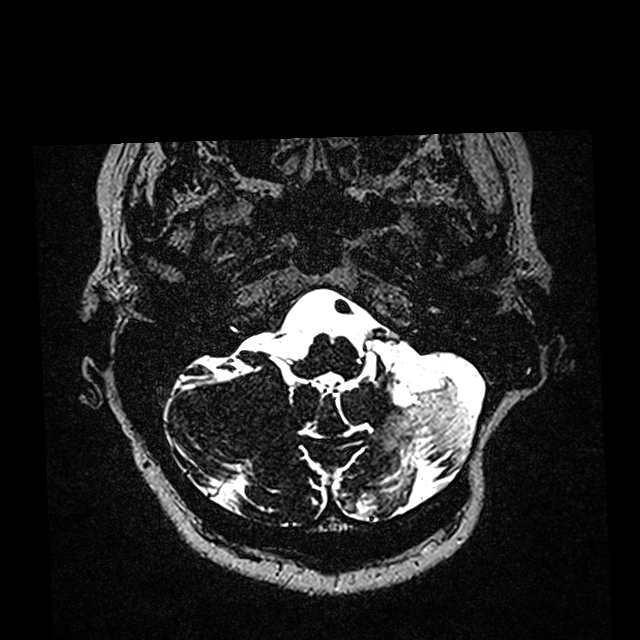
Routine clinical MRI of the inner ear region (axial, 1.5 T), woman; right side of the patient on the left.
T2-weighted 3D SPACE, slice 48 of 80 (counted upward, 0.6 mm apart).
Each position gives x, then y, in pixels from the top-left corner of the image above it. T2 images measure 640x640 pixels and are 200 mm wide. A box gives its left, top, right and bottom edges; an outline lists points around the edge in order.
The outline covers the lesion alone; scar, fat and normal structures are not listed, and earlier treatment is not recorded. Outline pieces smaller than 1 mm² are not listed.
Left vestibular schwannoma (acoustic neuroma): box x1=374, y1=328, x2=387, y2=341. It measures 5.1 x 4.2 mm on this slice (longest diameter and the width at right angles to it).
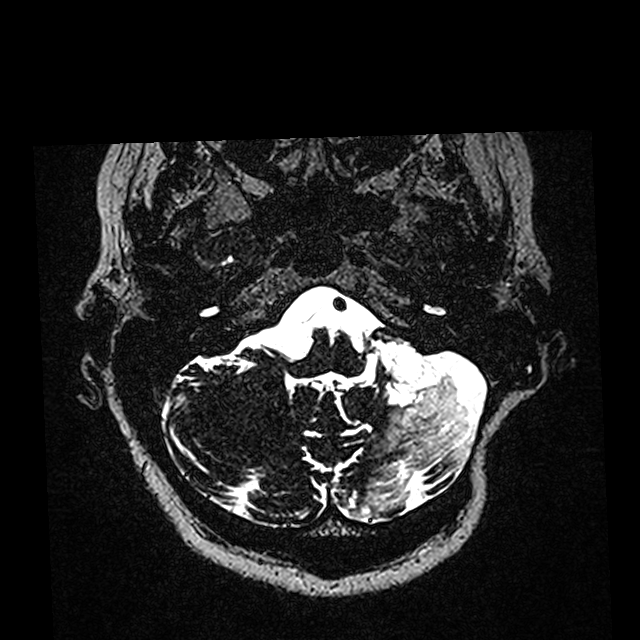
Slice 50 of 80.
Tumor: outline (x=374, y=329), (x=374, y=331), (x=373, y=331), (x=374, y=339), (x=379, y=339), (x=379, y=340), (x=381, y=340), (x=383, y=342), (x=386, y=342), (x=386, y=343), (x=389, y=343), (x=391, y=341), (x=395, y=341), (x=396, y=338), (x=398, y=337), (x=398, y=333), (x=391, y=330), (x=389, y=327). It measures 8 x 5 mm on this slice (longest diameter and the width at right angles to it).
These levels pass through the lower part of the tumor, which is 22 mm tall in all.